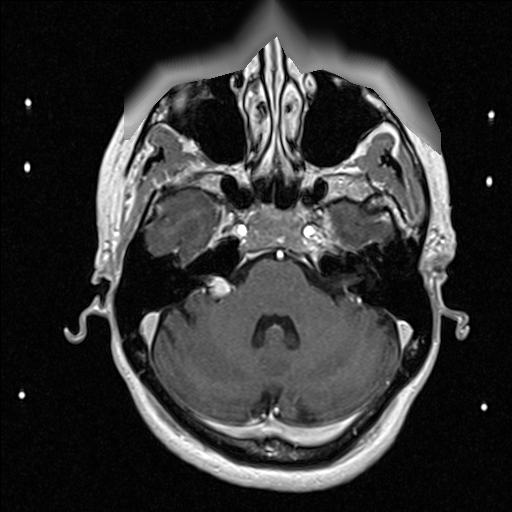
Stereotactic planning MRI (1.5 T), axial, 54-year-old woman. Standard radiological display.
Contrast-enhanced T1-weighted image, slice 32/120 from the bottom; slice spacing 1.5 mm.
FINDINGS:
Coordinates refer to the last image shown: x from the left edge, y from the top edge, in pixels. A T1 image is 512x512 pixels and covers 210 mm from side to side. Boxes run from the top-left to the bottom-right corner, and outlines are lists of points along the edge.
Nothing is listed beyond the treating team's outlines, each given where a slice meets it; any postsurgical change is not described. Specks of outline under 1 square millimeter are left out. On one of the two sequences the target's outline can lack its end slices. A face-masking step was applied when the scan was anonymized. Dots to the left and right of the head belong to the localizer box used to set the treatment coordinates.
Vestibular schwannoma on the right, box left=209, top=276, right=231, bottom=297. It measures 9.3 x 8.5 mm on this slice (longest diameter and the width at right angles to it). It enhances and is brighter than brain.
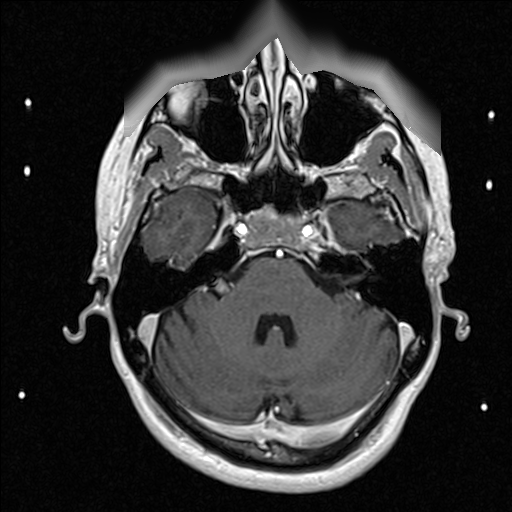
Contrast-enhanced T1-weighted, one slice higher (33/120).
The tumor on this image: box left=216, top=280, right=226, bottom=292. It measures 5.2 x 4.1 mm on this slice (longest diameter and the width at right angles to it). The tumor's outline ends on this slice.
Summary:
These levels pass through the upper part of a right vestibular schwannoma that spans 10 mm from bottom to top.